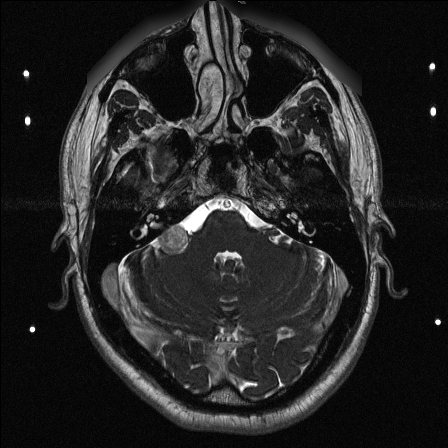
Stereotactic planning MRI (1.5 T), axial, 44-year-old man. Standard radiological display.
Slice 26 of 80, heavily T2-weighted 3D CISS (1.5 mm spacing, numbered from below).
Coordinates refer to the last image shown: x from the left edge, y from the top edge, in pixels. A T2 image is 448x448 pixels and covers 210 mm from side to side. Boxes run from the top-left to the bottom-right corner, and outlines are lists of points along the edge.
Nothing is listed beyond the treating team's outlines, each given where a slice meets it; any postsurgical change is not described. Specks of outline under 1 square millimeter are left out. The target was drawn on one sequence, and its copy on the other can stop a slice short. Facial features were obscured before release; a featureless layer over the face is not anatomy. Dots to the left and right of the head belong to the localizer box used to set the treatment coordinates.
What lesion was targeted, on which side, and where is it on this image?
Right vestibular schwannoma (acoustic neuroma): box x1=159, y1=224, x2=188, y2=254. It measures 14 x 13 mm on this slice (longest diameter and the width at right angles to it). Compared with the bright fluid it appears gray.
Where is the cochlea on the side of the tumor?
Cochlea on the right, 2 parts, box x1=146, y1=213, x2=154, y2=222; box x1=155, y1=215, x2=159, y2=219.
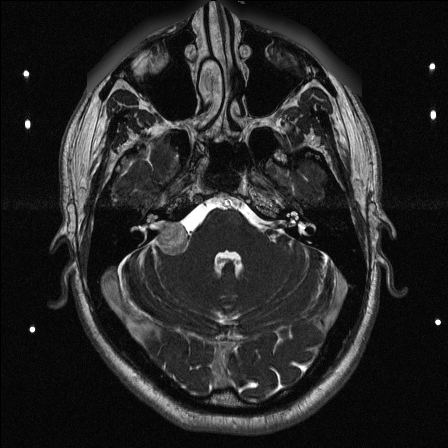
Heavily T2-weighted 3D CISS, one slice higher (27/80).
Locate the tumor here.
Tumor: box x1=155, y1=221, x2=188, y2=255. It measures 18 x 15 mm on this slice (longest diameter and the width at right angles to it).
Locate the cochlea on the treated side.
Cochlea on the right, box x1=147, y1=214, x2=158, y2=222.
These levels pass through the lower part of the tumor, which is 15 mm tall in all.
At their closest over all slices, the outlines of the tumor and the cochlea are 1.5 mm apart.